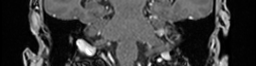
Coronal 1.5 T MRI through the temporal bones and posterior fossa of a male patient; standard radiological display. These are multiplanar reformats.
Slice 23 of 30, post-gadolinium T1-weighted (0.8 mm spacing, numbered from anterior to posterior).
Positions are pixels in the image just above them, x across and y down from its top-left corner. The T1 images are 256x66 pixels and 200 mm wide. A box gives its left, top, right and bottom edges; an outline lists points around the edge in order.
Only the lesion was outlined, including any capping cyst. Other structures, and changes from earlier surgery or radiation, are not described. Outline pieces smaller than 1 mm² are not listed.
Left acoustic neuroma (vestibular schwannoma): box {"x1": 157, "y1": 28, "x2": 166, "y2": 37}. On this slice it is 7.6 mm along its longest axis and 7.6 mm across. Enhancement is strong and mostly uniform.
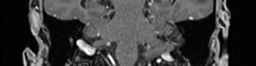
0.8 mm further back: slice 24/30.
Schwannoma, box {"x1": 159, "y1": 30, "x2": 164, "y2": 33}. On this slice it is 4.1 mm along its longest axis and 2.6 mm across. This is the most posterior slice with a tumor outline.
These levels pass through the back part of a left acoustic neuroma (vestibular schwannoma) that spans 13 mm from front to back.